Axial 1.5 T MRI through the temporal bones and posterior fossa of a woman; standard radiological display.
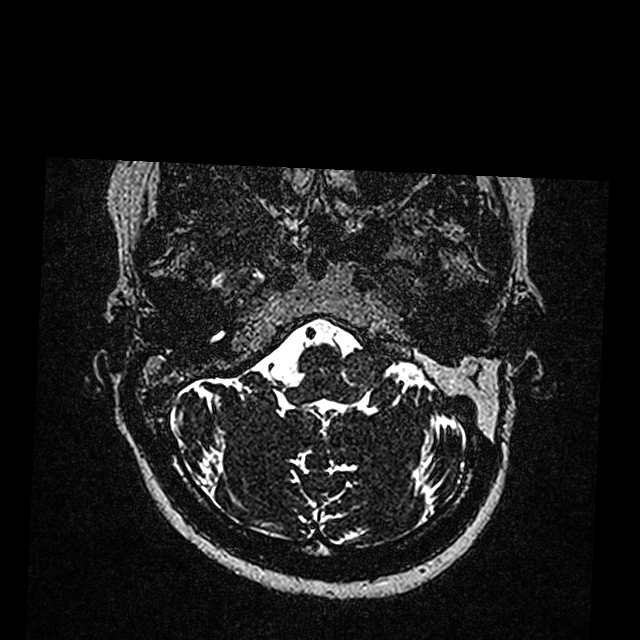
T2-weighted 3D SPACE image, slice 28/72 from the bottom; slice spacing 0.6 mm.
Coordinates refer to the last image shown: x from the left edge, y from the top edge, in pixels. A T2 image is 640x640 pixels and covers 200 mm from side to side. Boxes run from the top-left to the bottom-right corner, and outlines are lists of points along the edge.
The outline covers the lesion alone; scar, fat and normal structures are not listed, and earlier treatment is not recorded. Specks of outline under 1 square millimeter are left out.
On the patient's left side there is a vestibular schwannoma: box [344, 349, 376, 384]. It measures 12 x 9.8 mm on this slice (longest diameter and the width at right angles to it). It is darker than the cerebrospinal fluid.
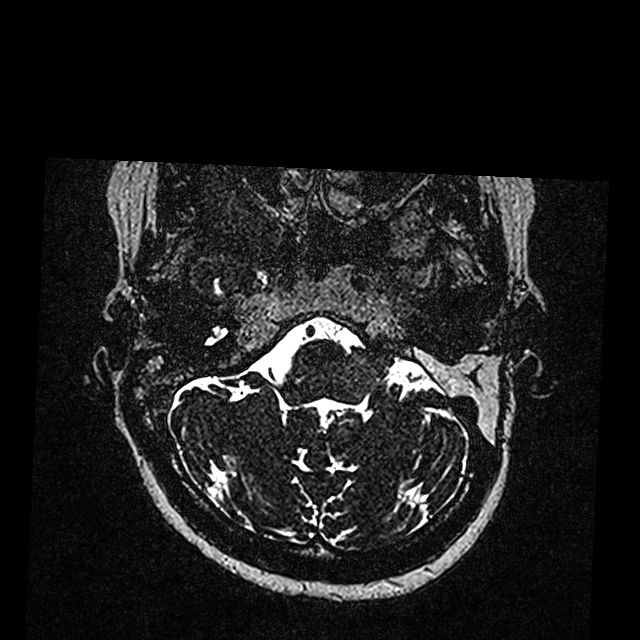
Slice 30 of 72.
The tumor on this image: box [344, 349, 394, 383]. It measures 16 x 11 mm on this slice (longest diameter and the width at right angles to it).
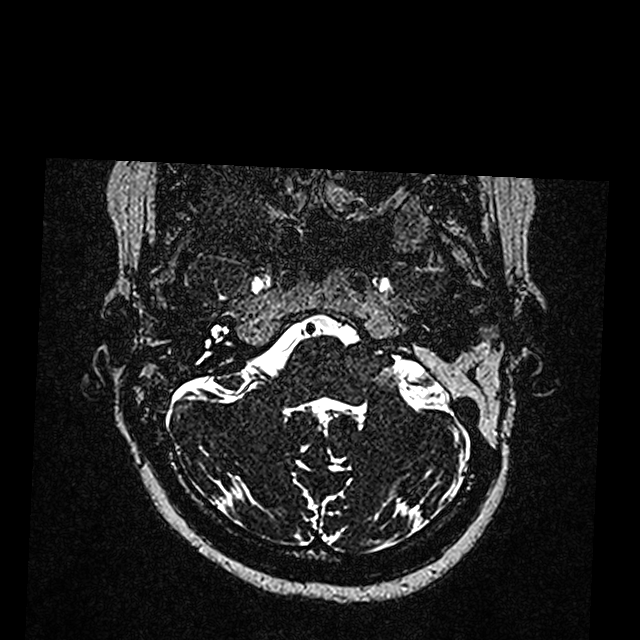
Slice 32 of 72.
The tumor on this image: box [345, 343, 395, 376]. It measures 16 x 10 mm on this slice (longest diameter and the width at right angles to it).
The tumor is at its widest on slice 32: 16 x 10 mm. Over all slices it is 19 mm tall, with a volume of 1.6 cm³.